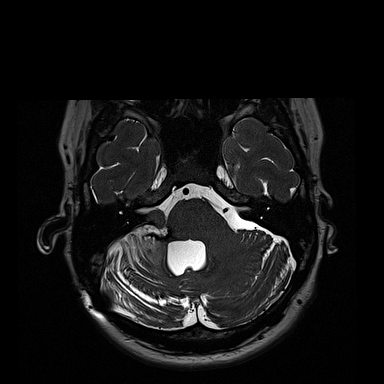
Routine clinical MRI of the inner ear region (axial, 3 T), woman; right side of the patient on the left.
Heavily T2-weighted, slice 36 of 60 (counted upward, 0.5 mm apart).
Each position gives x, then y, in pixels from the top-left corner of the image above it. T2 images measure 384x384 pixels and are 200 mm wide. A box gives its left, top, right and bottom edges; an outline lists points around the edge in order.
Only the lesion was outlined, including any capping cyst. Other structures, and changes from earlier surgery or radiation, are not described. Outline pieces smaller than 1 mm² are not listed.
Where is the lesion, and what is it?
Acoustic neuroma (vestibular schwannoma) on the right, outline (149, 212), (146, 215), (146, 221), (149, 222), (154, 227), (156, 227), (157, 229), (161, 230), (163, 228), (163, 226), (165, 225), (165, 215), (164, 215), (164, 213), (160, 210), (154, 210), (154, 211). On this slice it is 11 mm along its longest axis and 10 mm across. Compared with the bright fluid it appears gray.
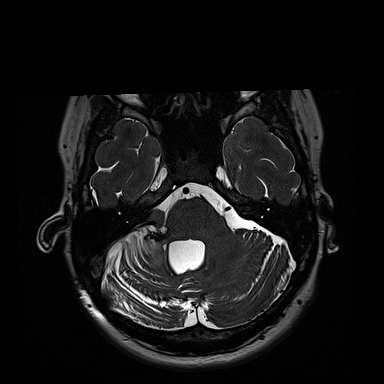
1 mm higher: slice 38/60.
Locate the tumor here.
Tumor: outline (154, 209), (154, 211), (151, 212), (150, 216), (148, 217), (147, 220), (148, 220), (148, 222), (150, 222), (155, 227), (161, 227), (163, 225), (163, 222), (165, 219), (165, 213), (162, 210). On this slice it is 10 mm along its longest axis and 9.7 mm across. It is darker than the cerebrospinal fluid.
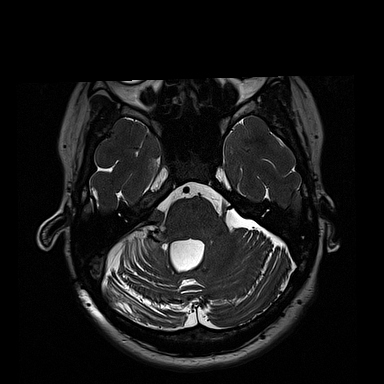
1 mm higher: slice 40/60.
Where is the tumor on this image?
Tumor: outline (163, 212), (158, 209), (153, 210), (152, 214), (147, 219), (147, 221), (145, 221), (144, 224), (145, 225), (152, 225), (152, 226), (161, 225), (161, 223), (163, 221), (163, 218), (164, 218). On this slice it is 12 mm along its longest axis and 8.7 mm across.
These levels pass through the upper part of a right acoustic neuroma (vestibular schwannoma) that spans 20 mm from bottom to top.